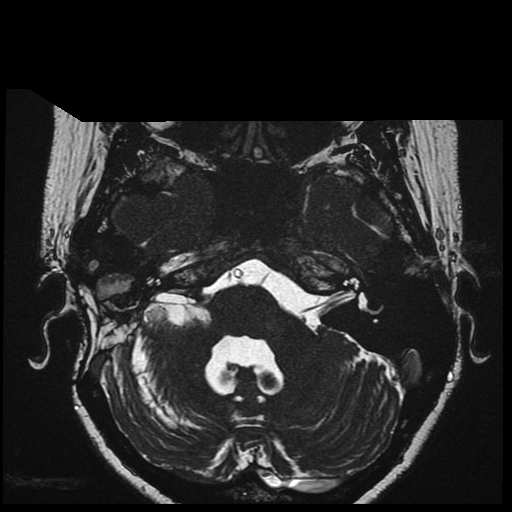
Routine clinical MRI of the inner ear region (axial, 1.5 T), female patient; right side of the patient on the left.
Slice 30 of 68, FIESTA (0.5 mm spacing, numbered from below).
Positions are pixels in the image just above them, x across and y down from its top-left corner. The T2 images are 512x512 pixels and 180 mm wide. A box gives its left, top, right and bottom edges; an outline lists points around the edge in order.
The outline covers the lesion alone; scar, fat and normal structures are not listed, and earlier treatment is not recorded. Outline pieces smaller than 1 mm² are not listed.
There is a right-sided vestibular schwannoma, box x1=184, y1=288, x2=211, y2=302. Longest in-plane diameter 9.6 mm, perpendicular width 5 mm.
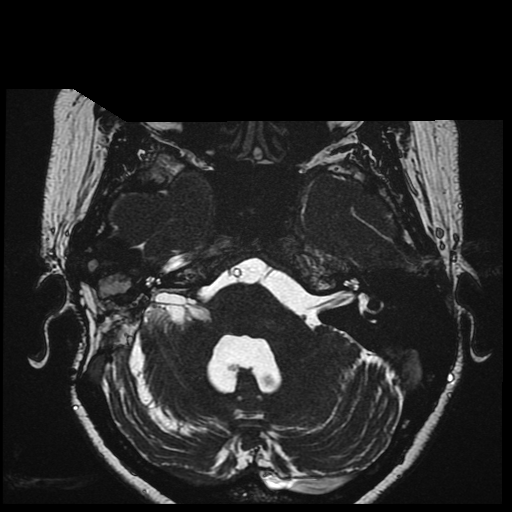
1 mm higher: slice 32/68.
Schwannoma, box x1=172, y1=287, x2=201, y2=300. Longest in-plane diameter 10 mm, perpendicular width 4.8 mm.
Largest axial size 10 x 4.8 mm, craniocaudal extent 10 mm, volume 0.16 cm³ (from the T2 outlines on all slices).